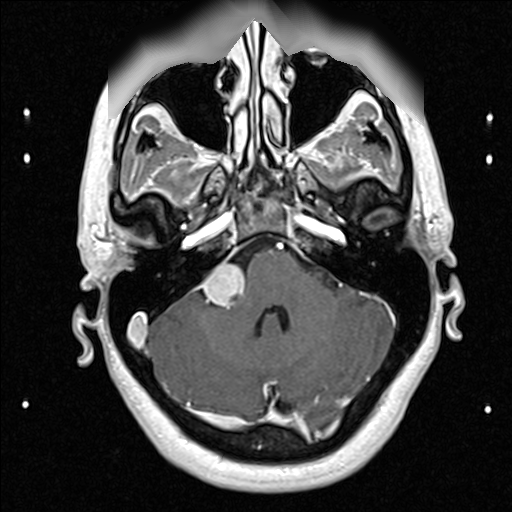
Axial MRI of the head at 1.5 T in a 54-year-old female patient, acquired for Gamma Knife radiosurgery planning. The patient's right is on the left of the image.
Contrast-enhanced T1-weighted image, slice 37/120 from the bottom; slice spacing 1.5 mm.
Findings:
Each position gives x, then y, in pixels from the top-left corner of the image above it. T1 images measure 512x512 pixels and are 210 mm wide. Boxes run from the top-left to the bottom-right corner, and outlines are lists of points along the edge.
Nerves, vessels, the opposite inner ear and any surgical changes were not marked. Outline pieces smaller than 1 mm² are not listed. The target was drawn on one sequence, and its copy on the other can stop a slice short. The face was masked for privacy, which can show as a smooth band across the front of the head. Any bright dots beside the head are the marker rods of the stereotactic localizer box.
Right vestibular schwannoma: outline (203,283), (218,265), (223,264), (238,267), (245,280), (243,295), (240,301), (230,307), (225,307), (214,303), (207,298), (203,289). On this slice it is 18 mm along its longest axis and 17 mm across. The lesion enhances.
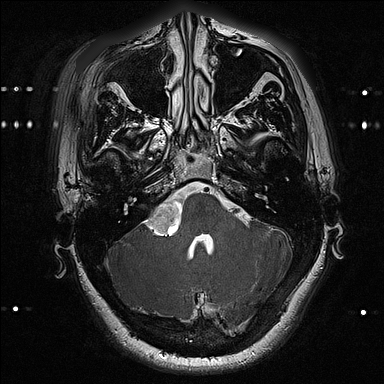
Nearly the same level, high-resolution T2-weighted, slice 18/40.
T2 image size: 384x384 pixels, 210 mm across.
Schwannoma, outline (177,232), (168,235), (155,231), (151,227), (148,219), (148,213), (150,210), (148,208), (152,205), (164,202), (174,204), (177,206), (181,215), (180,227). On this slice it is 20 mm along its longest axis and 18 mm across.
Summary:
This level passes through the lower part of a right vestibular schwannoma that spans 21 mm from bottom to top.